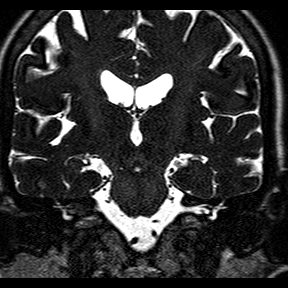
Coronal MRI of the internal auditory canals at 1.5 T in a female patient, from routine clinical care. The patient's right is on the left of the image.
Heavily T2-weighted, slice 19 of 40 (counted from the front, 0.7 mm apart).
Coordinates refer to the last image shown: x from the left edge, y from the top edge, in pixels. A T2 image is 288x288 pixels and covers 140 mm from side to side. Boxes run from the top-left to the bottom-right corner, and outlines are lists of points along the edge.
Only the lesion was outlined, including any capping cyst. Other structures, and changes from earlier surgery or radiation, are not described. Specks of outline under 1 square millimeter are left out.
Right vestibular schwannoma: box (x1=72 y1=205 x2=88 y2=215). On this slice it is 8.1 mm along its longest axis and 5.5 mm across.
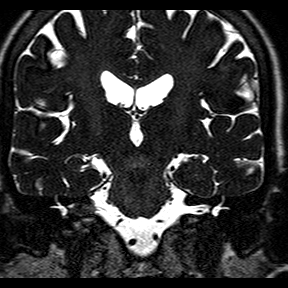
1.4 mm further back: slice 21/40.
The tumor on this image: outline (72,209), (73,214), (75,214), (75,215), (88,215), (88,214), (91,214), (92,212), (94,212), (94,206), (91,206), (90,204), (77,204), (77,206), (75,206). On this slice it is 11 mm along its longest axis and 6.9 mm across. It is darker than the cerebrospinal fluid.
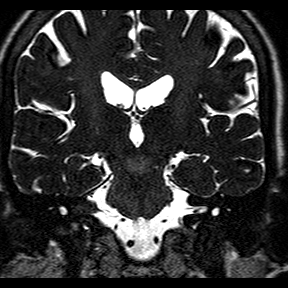
1.4 mm further back: slice 23/40.
The tumor on this image: outline (98,209), (95,206), (95,204), (88,201), (85,204), (80,204), (80,205), (75,206), (73,210), (74,210), (75,214), (92,214), (93,212), (96,212). On this slice it is 12 mm along its longest axis and 6.5 mm across.
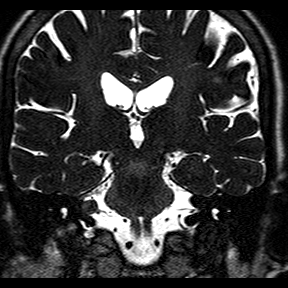
1.4 mm further back: slice 25/40.
The tumor on this image: outline (99,209), (98,209), (98,206), (94,200), (88,200), (84,204), (76,207), (77,213), (79,213), (79,214), (92,214), (93,212), (96,212). On this slice it is 11 mm along its longest axis and 7.6 mm across.
These levels pass through the front part of the tumor, which measures 11 mm from front to back in all.